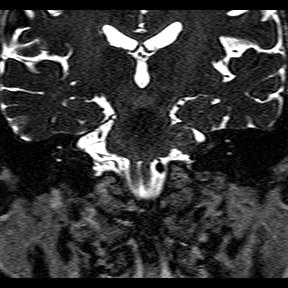
Coronal 1.5 T MRI through the temporal bones and posterior fossa of a woman; standard radiological display. The slices are somewhat oblique; heights and depths follow the stack.
Heavily T2-weighted, slice 30 of 45 (counted from the front, 0.7 mm apart).
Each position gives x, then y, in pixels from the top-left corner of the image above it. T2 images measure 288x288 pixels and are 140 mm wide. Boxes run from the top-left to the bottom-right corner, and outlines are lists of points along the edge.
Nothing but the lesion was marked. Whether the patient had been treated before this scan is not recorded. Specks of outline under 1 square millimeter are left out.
Vestibular schwannoma on the left, box [166, 123, 199, 154]. Longest in-plane diameter 18 mm, perpendicular width 14 mm. Compared with the bright fluid it appears gray.
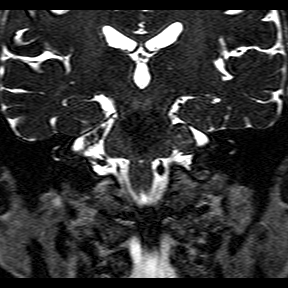
1.4 mm further back: slice 32/45.
The tumor on this image: box [166, 124, 197, 154]. Longest in-plane diameter 17 mm, perpendicular width 13 mm.
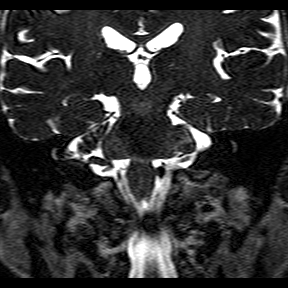
1.4 mm further back: slice 34/45.
The tumor on this image: box [168, 126, 195, 153]. Longest in-plane diameter 16 mm, perpendicular width 12 mm. Its signal is lower than that of CSF on this sequence.
These levels pass through the back part of the tumor, which measures 17 mm from front to back in all.